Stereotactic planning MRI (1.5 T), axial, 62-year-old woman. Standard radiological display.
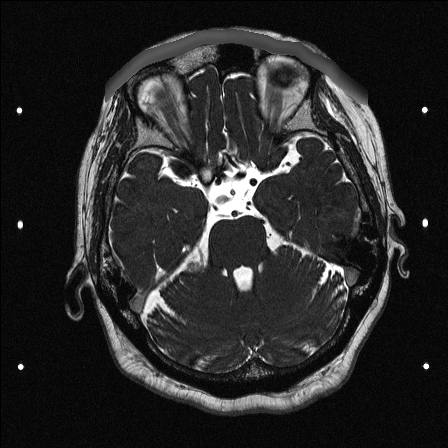
Heavily T2-weighted 3D CISS image, slice 41/80 from the bottom; slice spacing 1.5 mm.
Findings:
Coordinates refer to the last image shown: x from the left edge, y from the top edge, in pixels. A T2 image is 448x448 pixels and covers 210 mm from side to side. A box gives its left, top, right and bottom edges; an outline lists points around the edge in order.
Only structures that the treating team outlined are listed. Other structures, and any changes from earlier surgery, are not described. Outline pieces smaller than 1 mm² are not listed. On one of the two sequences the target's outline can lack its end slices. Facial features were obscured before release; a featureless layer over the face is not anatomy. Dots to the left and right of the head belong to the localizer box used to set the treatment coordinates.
On the patient's right side there is a vestibular schwannoma: box [186, 260, 198, 272]. It measures 5.9 x 5.3 mm on this slice (longest diameter and the width at right angles to it).
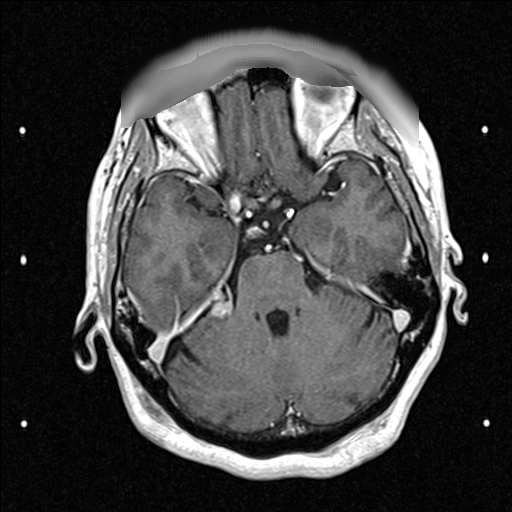
Nearly the same level, contrast-enhanced T1-weighted, slice 43/120.
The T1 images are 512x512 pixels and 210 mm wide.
The tumor on this image: outline (219, 301), (224, 302), (226, 308), (226, 312), (224, 315), (220, 318), (212, 314), (211, 311), (214, 304). It measures 7 x 6.2 mm on this slice (longest diameter and the width at right angles to it). The lesion enhances fairly homogeneously.
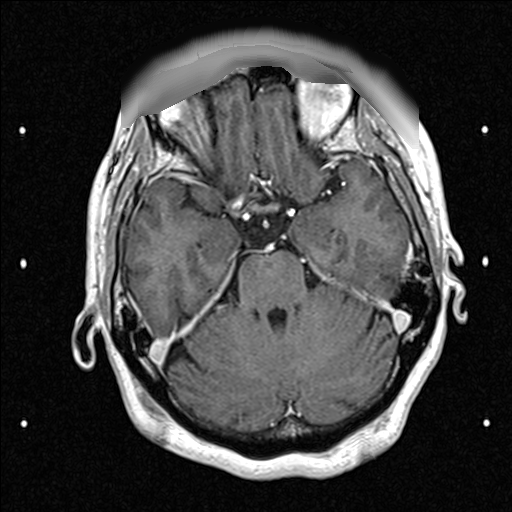
Slice 44 of 120, contrast-enhanced T1-weighted.
The tumor on this image: box [215, 303, 226, 311]. It measures 4.4 x 3.3 mm on this slice (longest diameter and the width at right angles to it). This is the highest slice with a tumor outline.
Summary:
These levels pass through the upper part of the tumor, which is 21 mm tall in all.